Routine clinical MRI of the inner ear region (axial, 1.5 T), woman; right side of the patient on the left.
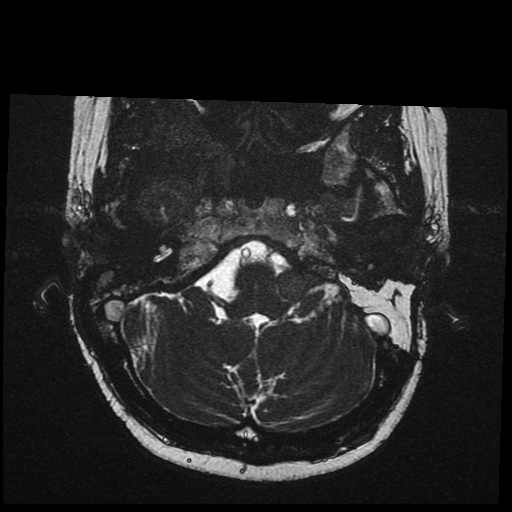
FIESTA, slice 24 of 64 (counted upward, 0.5 mm apart).
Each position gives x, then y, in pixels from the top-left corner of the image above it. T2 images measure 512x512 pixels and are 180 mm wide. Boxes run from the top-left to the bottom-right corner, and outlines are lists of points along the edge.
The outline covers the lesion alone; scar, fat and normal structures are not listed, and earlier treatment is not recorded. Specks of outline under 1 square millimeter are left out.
Left acoustic neuroma (vestibular schwannoma): outline (279, 279), (279, 286), (281, 292), (287, 299), (291, 301), (297, 301), (298, 298), (303, 295), (309, 288), (324, 283), (323, 279), (314, 278), (311, 275), (306, 275), (302, 271), (295, 268), (292, 268), (288, 272), (284, 272). It measures 16 x 12 mm on this slice (longest diameter and the width at right angles to it). It is darker than the cerebrospinal fluid.
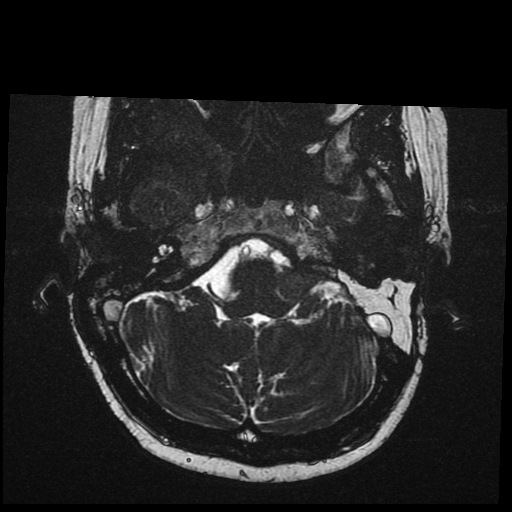
Slice 26 of 64, 1 mm higher.
The tumor on this image: outline (276, 289), (286, 299), (297, 299), (316, 282), (325, 279), (325, 276), (319, 276), (318, 274), (311, 274), (301, 270), (288, 270), (279, 275), (277, 278). It measures 18 x 11 mm on this slice (longest diameter and the width at right angles to it). It is darker than the cerebrospinal fluid.
The tumor is at its widest on slice 26: 18 x 11 mm. Over all slices it is 18 mm tall, with a volume of 1.5 cm³.